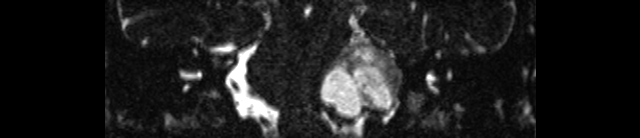
Routine MRI of the internal auditory meatuses and cerebellopontine angles, coronal plane, 1.5 T, male patient. The patient's left is on the viewer's right. These are multiplanar reformats.
T2-weighted 3D SPACE, slice 36 of 100 (counted from the front, 0.4 mm apart).
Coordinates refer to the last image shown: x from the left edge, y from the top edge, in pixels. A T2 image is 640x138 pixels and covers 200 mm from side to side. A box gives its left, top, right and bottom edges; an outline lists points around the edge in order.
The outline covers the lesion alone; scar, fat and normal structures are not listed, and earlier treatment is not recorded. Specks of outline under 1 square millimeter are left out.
Vestibular schwannoma on the left, box {"x1": 318, "y1": 41, "x2": 403, "y2": 123}. Longest in-plane diameter 29 mm, perpendicular width 26 mm.
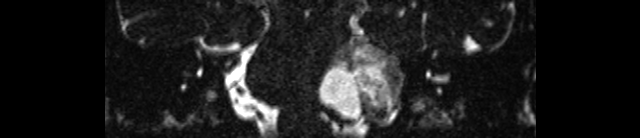
1.2 mm further back: slice 39/100.
Schwannoma, box {"x1": 318, "y1": 40, "x2": 404, "y2": 123}. Longest in-plane diameter 29 mm, perpendicular width 28 mm.
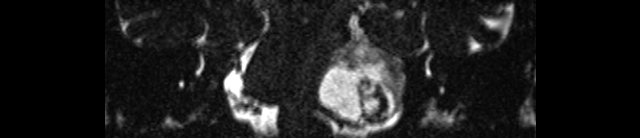
1.2 mm further back: slice 42/100.
Schwannoma, box {"x1": 317, "y1": 40, "x2": 406, "y2": 124}. Longest in-plane diameter 30 mm, perpendicular width 28 mm.
These levels pass through the front part of a left vestibular schwannoma that spans 34 mm from front to back.